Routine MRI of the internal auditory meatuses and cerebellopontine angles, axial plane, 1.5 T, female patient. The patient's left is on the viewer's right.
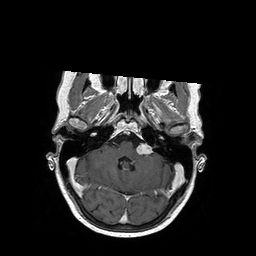
Contrast-enhanced T1-weighted, slice 31 of 95 (counted upward, 2 mm apart).
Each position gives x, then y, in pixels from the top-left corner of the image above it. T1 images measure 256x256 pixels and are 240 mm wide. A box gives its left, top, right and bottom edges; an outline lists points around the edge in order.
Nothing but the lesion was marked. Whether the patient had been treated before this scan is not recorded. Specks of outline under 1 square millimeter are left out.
There is a left-sided vestibular schwannoma, box (x1=136 y1=143 x2=158 y2=155). Longest in-plane diameter 21 mm, perpendicular width 13 mm. The lesion enhances.
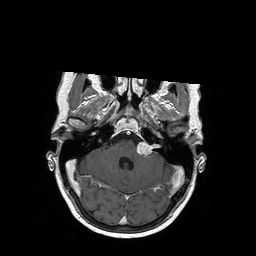
Slice 32 of 95.
The tumor on this image: box (x1=136 y1=141 x2=161 y2=157). Longest in-plane diameter 24 mm, perpendicular width 15 mm.
The tumor is at its widest on slice 32: 24 x 15 mm. Over all slices it is 16 mm tall, with a volume of 2.0 cm³.